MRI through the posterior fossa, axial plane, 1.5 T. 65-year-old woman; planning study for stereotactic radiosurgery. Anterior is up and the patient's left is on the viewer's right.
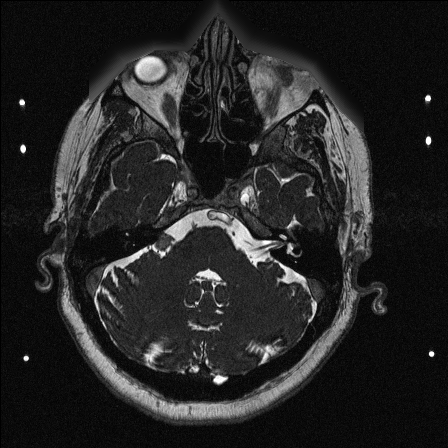
Thin-slice T2-weighted CISS image, slice 32/80 from the bottom; slice spacing 1 mm.
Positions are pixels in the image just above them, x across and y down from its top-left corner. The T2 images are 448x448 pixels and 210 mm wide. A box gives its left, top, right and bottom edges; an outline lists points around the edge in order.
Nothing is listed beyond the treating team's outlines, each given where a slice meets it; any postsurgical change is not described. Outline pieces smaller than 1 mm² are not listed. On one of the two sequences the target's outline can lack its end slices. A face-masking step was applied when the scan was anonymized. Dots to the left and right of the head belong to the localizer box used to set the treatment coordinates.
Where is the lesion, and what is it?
Vestibular schwannoma on the right, box {"left": 156, "top": 233, "right": 172, "bottom": 250}. It measures 8.4 x 6.3 mm on this slice (longest diameter and the width at right angles to it). It is darker than the cerebrospinal fluid.
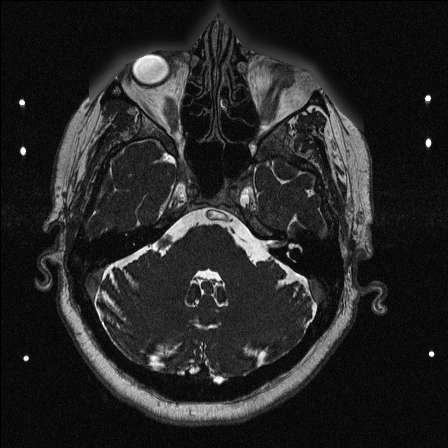
Thin-slice T2-weighted CISS, one slice higher (33/80).
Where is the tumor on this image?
The tumor on this image: box {"left": 158, "top": 237, "right": 171, "bottom": 248}. It measures 6.7 x 4.6 mm on this slice (longest diameter and the width at right angles to it).
These levels pass through the upper part of the tumor, which is 8 mm tall in all.